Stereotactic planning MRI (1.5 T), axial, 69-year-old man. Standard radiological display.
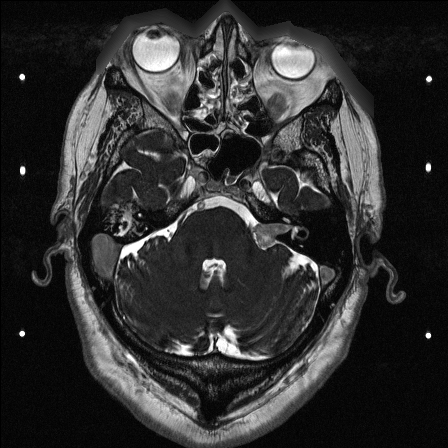
Thin-slice T2-weighted CISS image, slice 36/80 from the bottom; slice spacing 1.5 mm.
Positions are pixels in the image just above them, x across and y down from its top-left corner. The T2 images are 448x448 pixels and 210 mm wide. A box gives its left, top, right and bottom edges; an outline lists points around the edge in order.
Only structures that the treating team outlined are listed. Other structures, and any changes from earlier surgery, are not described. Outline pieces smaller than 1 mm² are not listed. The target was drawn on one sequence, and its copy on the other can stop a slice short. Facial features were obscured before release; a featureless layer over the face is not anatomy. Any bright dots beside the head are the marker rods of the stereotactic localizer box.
There is a left-sided acoustic neuroma (vestibular schwannoma), box left=254, top=223, right=287, bottom=248. Longest in-plane diameter 16 mm, perpendicular width 12 mm. Its signal is lower than that of CSF on this sequence.
The left cochlea: box left=282, top=217, right=291, bottom=224.
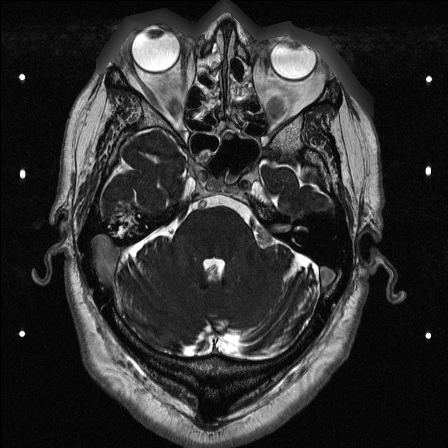
Thin-slice T2-weighted CISS, one slice higher (37/80).
Tumor: box left=257, top=224, right=274, bottom=246. Longest in-plane diameter 11 mm, perpendicular width 8.9 mm.
These levels pass through the middle part of the tumor, which is 10 mm tall in all.
At its closest, the tumor reaches to within a millimeter of the cochlea.